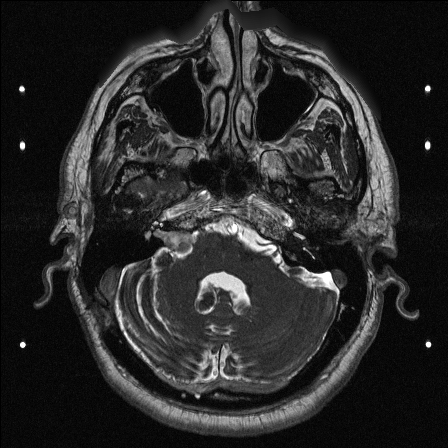
Stereotactic planning MRI (1.5 T), axial, 56-year-old man. Standard radiological display.
High-resolution T2-weighted (CISS), slice 17 of 80 (counted upward, 1.5 mm apart).
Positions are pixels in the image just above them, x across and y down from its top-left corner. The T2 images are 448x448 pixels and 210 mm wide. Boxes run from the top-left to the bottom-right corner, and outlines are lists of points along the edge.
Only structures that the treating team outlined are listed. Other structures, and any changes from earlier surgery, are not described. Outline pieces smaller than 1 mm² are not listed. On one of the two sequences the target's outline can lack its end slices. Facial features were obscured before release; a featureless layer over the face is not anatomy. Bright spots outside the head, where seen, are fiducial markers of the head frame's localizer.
Acoustic neuroma (vestibular schwannoma) on the right, box [162, 230, 192, 253]. It measures 14 x 10 mm on this slice (longest diameter and the width at right angles to it). Compared with the bright fluid it appears gray.
Right cochlea: box [145, 231, 151, 239].
This level passes through the lower part of a right acoustic neuroma (vestibular schwannoma) that spans 14 mm from bottom to top.
The shortest distance from the tumor to the cochlea, over all slices, is 4.9 mm.